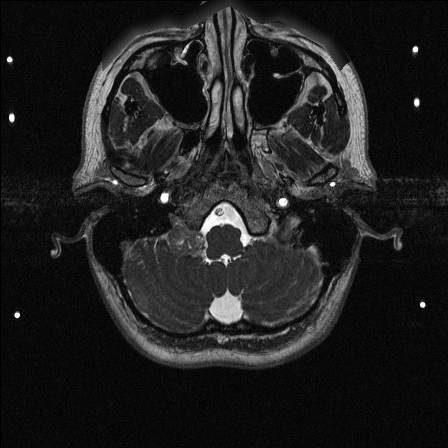
Stereotactic planning MRI (1.5 T), axial, 37-year-old woman. Standard radiological display.
Slice 18 of 80, thin-slice T2-weighted CISS (1.5 mm spacing, numbered from below).
Findings:
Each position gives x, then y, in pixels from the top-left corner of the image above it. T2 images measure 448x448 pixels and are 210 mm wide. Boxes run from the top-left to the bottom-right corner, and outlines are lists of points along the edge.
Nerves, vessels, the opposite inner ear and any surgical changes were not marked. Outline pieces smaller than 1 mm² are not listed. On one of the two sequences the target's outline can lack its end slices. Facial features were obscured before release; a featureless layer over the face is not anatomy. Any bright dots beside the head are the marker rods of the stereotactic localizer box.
Right vestibular schwannoma: box [167, 226, 204, 256]. It measures 18 x 14 mm on this slice (longest diameter and the width at right angles to it). It is darker than the cerebrospinal fluid.
Impression:
This level passes through the lower part of a right vestibular schwannoma that spans 24 mm from bottom to top.